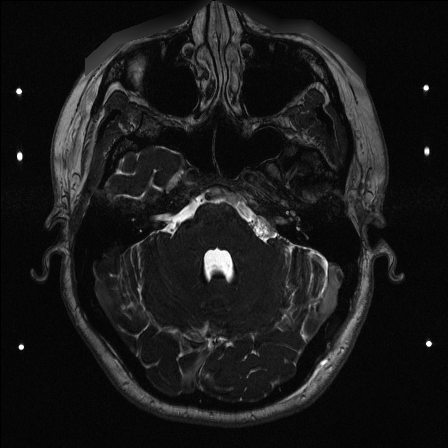
Axial MRI of the head at 3 T in a 51-year-old female patient, acquired for Gamma Knife radiosurgery planning. The patient's right is on the left of the image.
High-resolution T2-weighted (CISS), slice 31 of 80 (counted upward, 1.5 mm apart).
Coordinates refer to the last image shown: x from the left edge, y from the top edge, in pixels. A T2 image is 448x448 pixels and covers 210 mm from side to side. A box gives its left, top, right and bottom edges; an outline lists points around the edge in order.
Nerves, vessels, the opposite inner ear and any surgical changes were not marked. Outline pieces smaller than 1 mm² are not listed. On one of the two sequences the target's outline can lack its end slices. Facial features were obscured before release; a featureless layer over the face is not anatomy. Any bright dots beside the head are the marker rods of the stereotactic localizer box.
Left vestibular schwannoma (acoustic neuroma): box (x1=252 y1=218 x2=274 y2=238). On this slice it is 11 mm along its longest axis and 8.9 mm across.
The left cochlea: 3 parts, box (x1=290 y1=211 x2=295 y2=216); box (x1=286 y1=211 x2=289 y2=215); box (x1=290 y1=218 x2=293 y2=221).
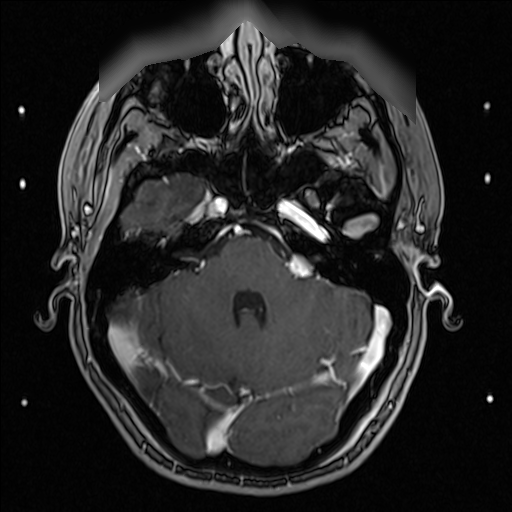
The matching contrast-enhanced T1-weighted 3D gradient-echo slice (38 of 120).
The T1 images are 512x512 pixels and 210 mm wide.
Tumor: box (x1=289 y1=255 x2=312 y2=278). On this slice it is 11 mm along its longest axis and 8.3 mm across. It enhances unevenly, with darker areas inside.
The left cochlea: 2 parts, box (x1=331 y1=247 x2=338 y2=253); box (x1=327 y1=247 x2=330 y2=251).
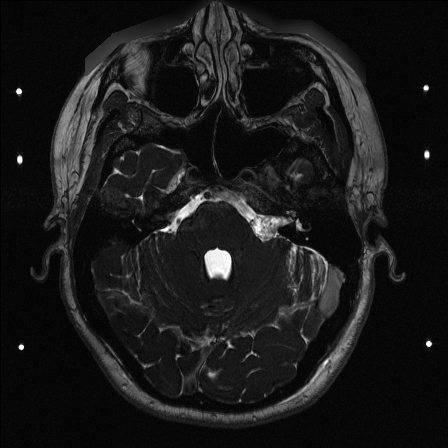
High-resolution T2-weighted (CISS), one slice higher (32/80).
Tumor: box (x1=251 y1=215 x2=284 y2=241). On this slice it is 16 mm along its longest axis and 13 mm across.
The left cochlea: box (x1=286 y1=210 x2=296 y2=217).
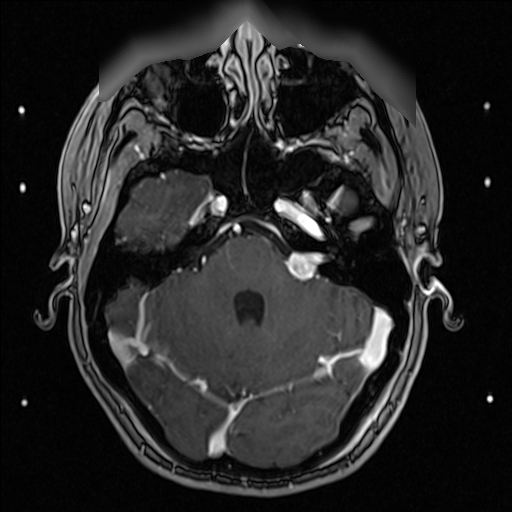
The matching contrast-enhanced T1-weighted 3D gradient-echo slice (39 of 120).
Tumor: box (x1=287 y1=252 x2=324 y2=281). On this slice it is 16 mm along its longest axis and 13 mm across. It enhances and is brighter than brain.
The left cochlea: 2 parts, box (x1=332 y1=246 x2=338 y2=253); box (x1=327 y1=247 x2=331 y2=251).
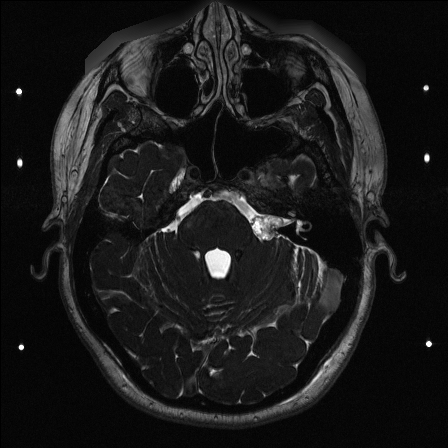
High-resolution T2-weighted (CISS), one slice higher (33/80).
Tumor: box (x1=251 y1=215 x2=285 y2=241). On this slice it is 16 mm along its longest axis and 13 mm across.
The left cochlea: box (x1=288 y1=212 x2=295 y2=217).
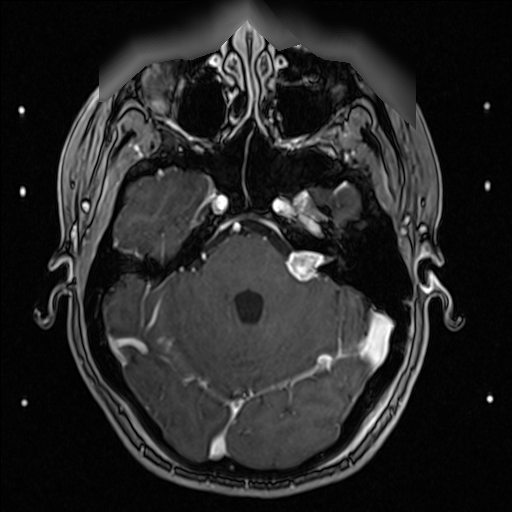
The matching contrast-enhanced T1-weighted 3D gradient-echo slice (40 of 120).
Tumor: box (x1=286 y1=251 x2=325 y2=281). On this slice it is 16 mm along its longest axis and 13 mm across. The lesion enhances.
The left cochlea: box (x1=329 y1=248 x2=337 y2=253).
Left vestibular schwannoma (acoustic neuroma), 16 x 13 mm at its widest on T1, 12 mm craniocaudally; volume 0.90 cm³.
At their closest over all slices, the outlines of the tumor and the cochlea are 2.6 mm apart.